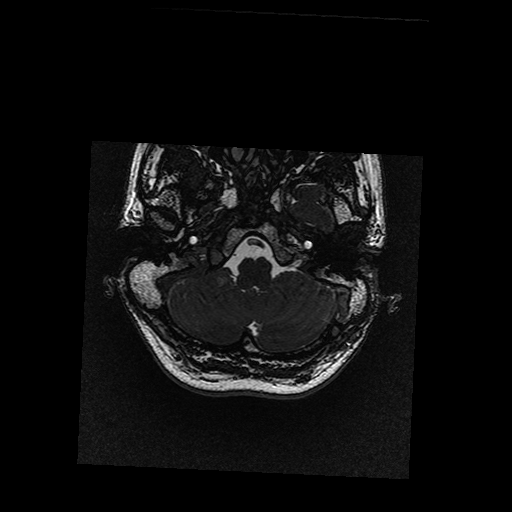
Axial MRI of the internal auditory canals at 1.5 T in a male patient, from routine clinical care. The patient's right is on the left of the image.
High-resolution T2-weighted (FIESTA) image, slice 69/144 from the bottom; slice spacing 0.4 mm.
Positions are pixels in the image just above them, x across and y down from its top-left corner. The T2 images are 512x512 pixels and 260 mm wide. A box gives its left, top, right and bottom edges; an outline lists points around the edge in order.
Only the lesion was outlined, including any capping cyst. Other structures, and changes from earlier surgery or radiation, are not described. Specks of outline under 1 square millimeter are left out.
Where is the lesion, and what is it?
On the patient's right side there is a vestibular schwannoma: outline [215, 274], [216, 278], [218, 278], [218, 280], [220, 282], [227, 282], [228, 281], [229, 275], [228, 275], [228, 272], [225, 269], [218, 271]. Longest in-plane diameter 7.4 mm, perpendicular width 6.9 mm. Compared with the bright fluid it appears gray.
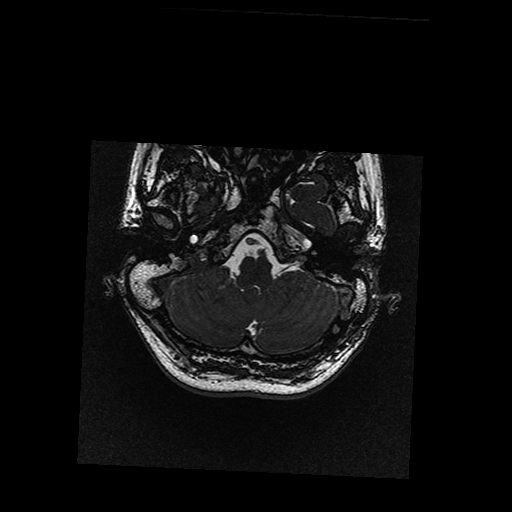
1.2 mm higher: slice 72/144.
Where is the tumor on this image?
Schwannoma, outline [223, 267], [214, 267], [214, 268], [208, 269], [205, 271], [204, 279], [208, 285], [216, 287], [216, 286], [219, 286], [219, 285], [223, 284], [228, 279], [229, 273], [227, 271], [225, 271]. Longest in-plane diameter 13 mm, perpendicular width 10 mm.
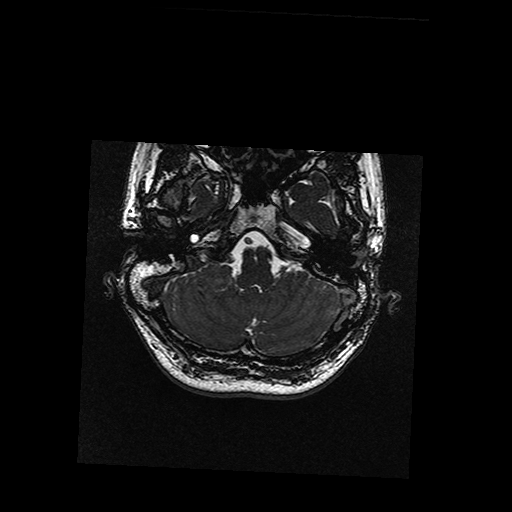
1.2 mm higher: slice 75/144.
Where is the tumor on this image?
Schwannoma, 2 parts, outline [201, 270], [200, 275], [204, 283], [208, 287], [214, 290], [224, 289], [231, 280], [231, 275], [232, 275], [231, 274], [231, 267], [228, 267], [228, 265], [225, 265], [225, 266], [210, 265], [210, 266], [204, 267]; box left=225, top=253, right=234, bottom=264. Compared with the bright fluid it appears gray.
These levels pass through the lower part of a right vestibular schwannoma that spans 24 mm from bottom to top.